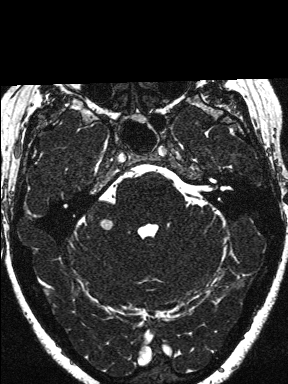
Axial 1.5 T MRI through the temporal bones and posterior fossa of a female patient; standard radiological display.
High-resolution T2-weighted (CISS) image, slice 37/64 from the bottom; slice spacing 0.7 mm.
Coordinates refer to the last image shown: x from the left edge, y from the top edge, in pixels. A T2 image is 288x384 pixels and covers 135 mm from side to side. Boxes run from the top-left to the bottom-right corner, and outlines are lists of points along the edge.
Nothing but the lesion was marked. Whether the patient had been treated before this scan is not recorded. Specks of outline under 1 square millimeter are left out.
There is a right-sided vestibular schwannoma (acoustic neuroma), outline [108,201], [97,201], [88,209], [86,216], [86,225], [88,230], [96,236], [106,235], [112,232], [115,227], [117,227], [116,207], [114,207], [114,205], [112,205]. On this slice it is 17 mm along its longest axis and 16 mm across. Its signal is lower than that of CSF on this sequence.
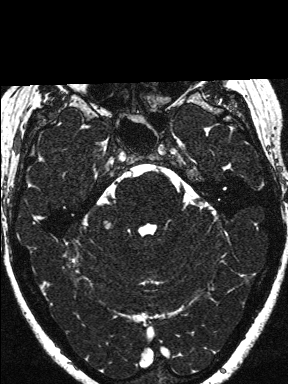
Slice 39 of 64.
Tumor: outline [113,205], [93,206], [89,210], [87,215], [87,227], [89,231], [94,233], [103,233], [112,230], [116,226], [118,221], [118,212]. On this slice it is 16 mm along its longest axis and 14 mm across. It is darker than the cerebrospinal fluid.
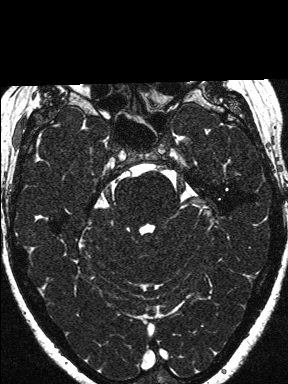
Slice 41 of 64.
Tumor: outline [92,209], [91,221], [92,221], [93,228], [96,230], [101,230], [101,229], [107,228], [110,225], [110,223], [112,222], [112,211], [109,210], [108,208]. On this slice it is 12 mm along its longest axis and 11 mm across.
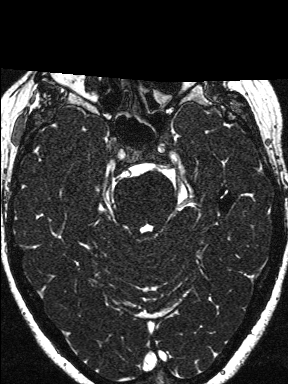
Slice 43 of 64.
Tumor: box {"left": 100, "top": 213, "right": 108, "bottom": 222}. On this slice it is 4.7 mm along its longest axis and 4 mm across. The tumor's outline ends on this slice.
These levels pass through the upper part of a right vestibular schwannoma (acoustic neuroma) that spans 15 mm from bottom to top.